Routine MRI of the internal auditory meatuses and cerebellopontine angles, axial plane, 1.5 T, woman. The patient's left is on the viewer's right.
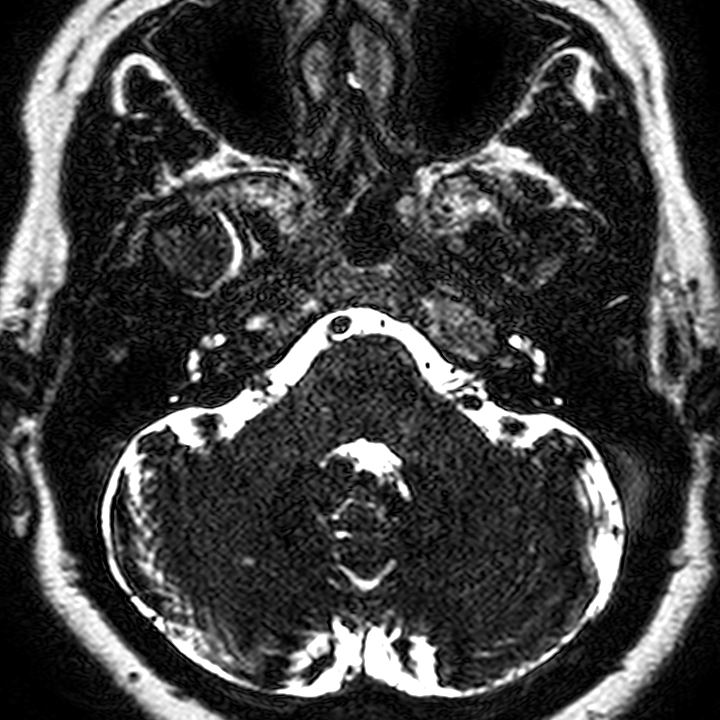
T2-weighted 3D DRIVE image, slice 30/67 from the bottom; slice spacing 0.6 mm.
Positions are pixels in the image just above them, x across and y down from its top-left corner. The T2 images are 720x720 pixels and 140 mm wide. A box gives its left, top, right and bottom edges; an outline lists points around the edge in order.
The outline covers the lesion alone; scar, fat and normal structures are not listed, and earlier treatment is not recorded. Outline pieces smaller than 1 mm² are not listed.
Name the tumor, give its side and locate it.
On the patient's right side there is a vestibular schwannoma: box {"left": 210, "top": 346, "right": 268, "bottom": 391}. On this slice it is 13 mm along its longest axis and 6.7 mm across. Compared with the bright fluid it appears gray.
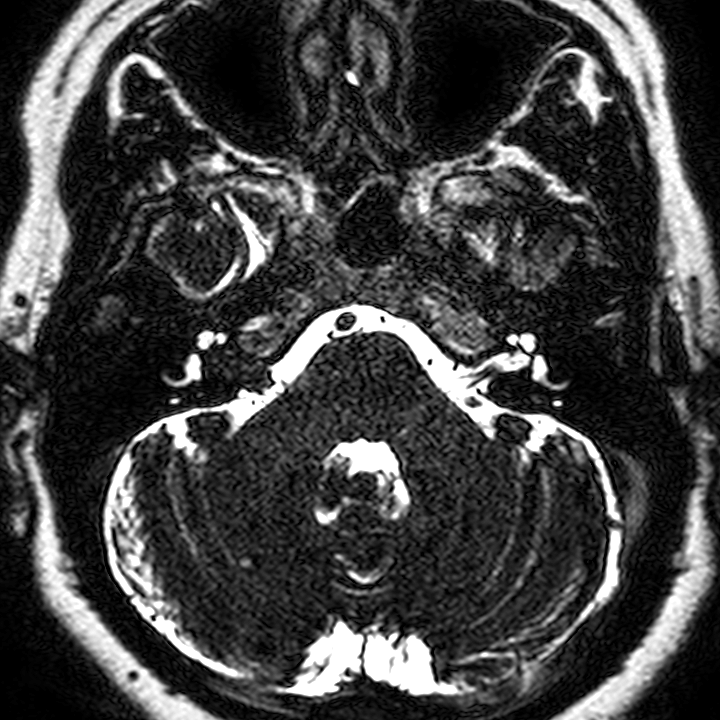
Slice 32 of 67, 1.2 mm higher.
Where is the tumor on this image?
The tumor on this image: box {"left": 206, "top": 344, "right": 274, "bottom": 393}. On this slice it is 14 mm along its longest axis and 8.4 mm across. Its signal is lower than that of CSF on this sequence.
These levels pass through the lower part of the tumor, which is 7.8 mm tall in all.